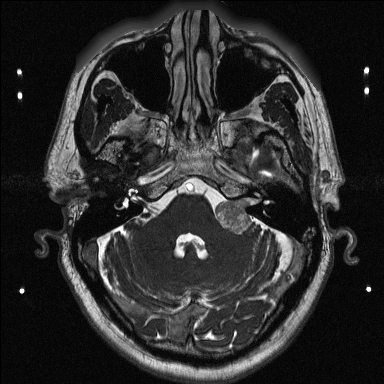
Axial MRI of the head at 1.5 T in a 60-year-old man, acquired for Gamma Knife radiosurgery planning. The patient's right is on the left of the image.
CISS image, slice 22/80 from the bottom; slice spacing 1.5 mm.
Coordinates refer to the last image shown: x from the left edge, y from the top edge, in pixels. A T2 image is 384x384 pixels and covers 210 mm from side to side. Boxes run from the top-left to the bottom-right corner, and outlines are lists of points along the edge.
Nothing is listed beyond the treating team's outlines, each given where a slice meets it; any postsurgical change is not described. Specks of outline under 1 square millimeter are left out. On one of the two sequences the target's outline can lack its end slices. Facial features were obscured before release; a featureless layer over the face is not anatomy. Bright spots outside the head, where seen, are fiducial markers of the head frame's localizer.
Vestibular schwannoma on the left, box left=215, top=199, right=253, bottom=232. On this slice it is 22 mm along its longest axis and 20 mm across. It is darker than the cerebrospinal fluid.
The left cochlea: box left=255, top=193, right=260, bottom=197.
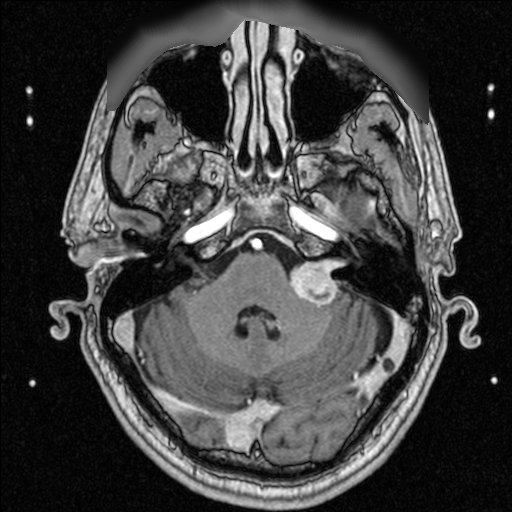
The matching contrast-enhanced T1-weighted MPRAGE slice (31 of 120).
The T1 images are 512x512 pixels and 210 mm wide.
Schwannoma, box left=291, top=260, right=344, bottom=306. On this slice it is 23 mm along its longest axis and 20 mm across. It enhances and is brighter than brain.
The left cochlea: box left=341, top=251, right=350, bottom=258.
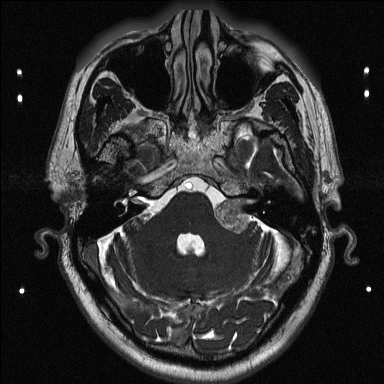
Next slice up, CISS (23 of 80).
Schwannoma, box left=213, top=198, right=249, bottom=232. On this slice it is 21 mm along its longest axis and 18 mm across.
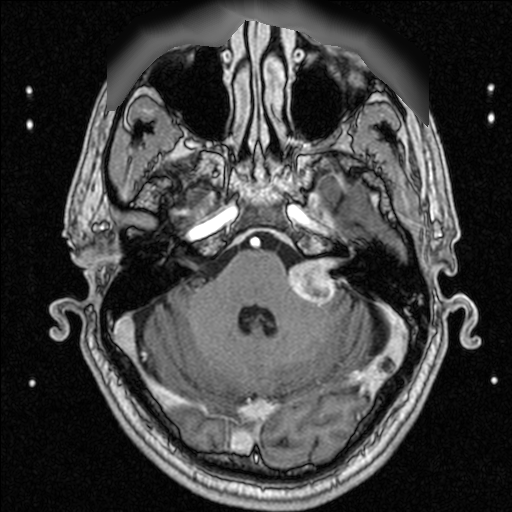
The matching contrast-enhanced T1-weighted MPRAGE slice (32 of 120).
Schwannoma, box left=288, top=259, right=336, bottom=304. On this slice it is 21 mm along its longest axis and 20 mm across. It enhances and is brighter than brain.
Largest axial size 23 x 20 mm, craniocaudal extent 21 mm, volume 3.4 cm³ (from the T1 outlines on all slices).
At their closest over all slices, the outlines of the tumor and the cochlea are 3.7 mm apart.